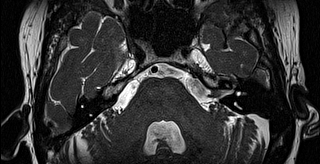
Routine clinical MRI of the inner ear region (axial, 3 T), woman; right side of the patient on the left.
T2-weighted 3D SPACE image, slice 53/80 from the bottom; slice spacing 0.5 mm.
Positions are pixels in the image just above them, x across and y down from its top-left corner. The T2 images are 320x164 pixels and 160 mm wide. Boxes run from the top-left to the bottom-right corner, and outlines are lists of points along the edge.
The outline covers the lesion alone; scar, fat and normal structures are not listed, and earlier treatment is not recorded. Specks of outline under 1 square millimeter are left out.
On the patient's left side there is a vestibular schwannoma: box [212, 90, 221, 97]. On this slice it is 5.1 mm along its longest axis and 4.5 mm across.
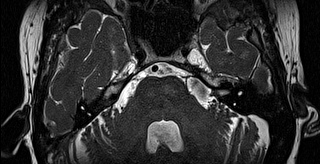
1 mm higher: slice 55/80.
Schwannoma, box [212, 91, 218, 96]. On this slice it is 3.8 mm along its longest axis and 3.4 mm across.
These levels pass through the upper part of a left vestibular schwannoma that spans 5.5 mm from bottom to top.